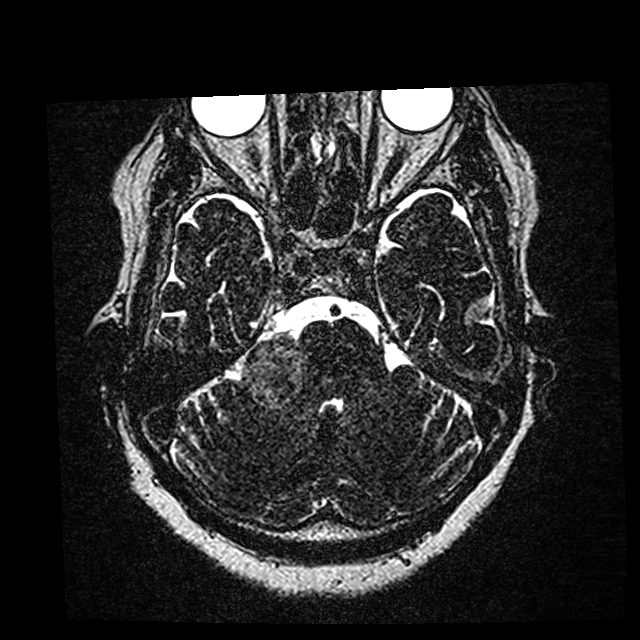
Routine MRI of the internal auditory meatuses and cerebellopontine angles, axial plane, 1.5 T, woman. The patient's left is on the viewer's right.
High-resolution T2-weighted (SPACE), slice 53 of 72 (counted upward, 0.6 mm apart).
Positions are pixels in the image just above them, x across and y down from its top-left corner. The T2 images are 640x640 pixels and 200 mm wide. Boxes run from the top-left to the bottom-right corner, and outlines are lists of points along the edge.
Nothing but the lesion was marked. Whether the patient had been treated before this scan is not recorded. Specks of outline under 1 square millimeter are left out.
Right acoustic neuroma (vestibular schwannoma): box (x1=242 y1=333 x2=309 y2=409). Longest in-plane diameter 24 mm, perpendicular width 21 mm. Compared with the bright fluid it appears gray.
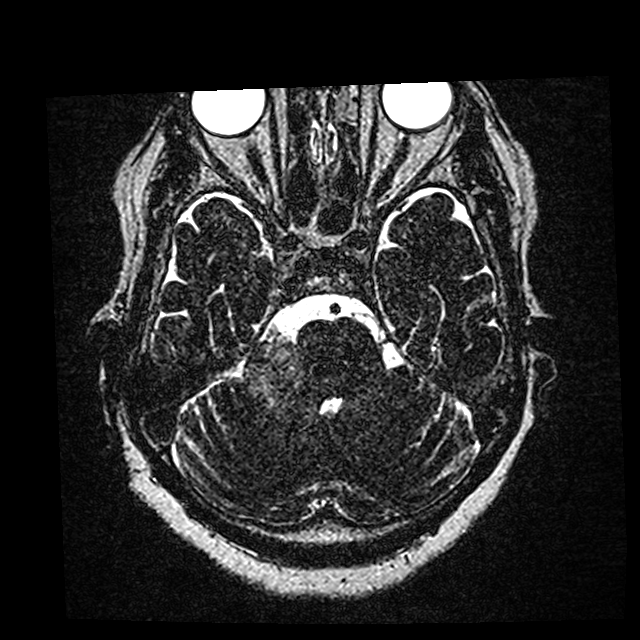
Slice 55 of 72, 1.2 mm higher.
The tumor on this image: box (x1=244 y1=331 x2=306 y2=409). Longest in-plane diameter 24 mm, perpendicular width 20 mm. Its signal is lower than that of CSF on this sequence.
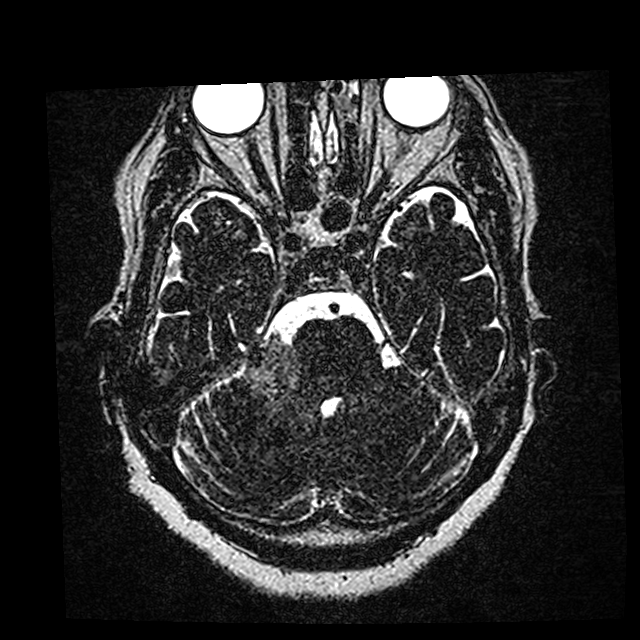
Slice 57 of 72, 1.2 mm higher.
The tumor on this image: box (x1=244 y1=335 x2=301 y2=397). Longest in-plane diameter 20 mm, perpendicular width 18 mm.
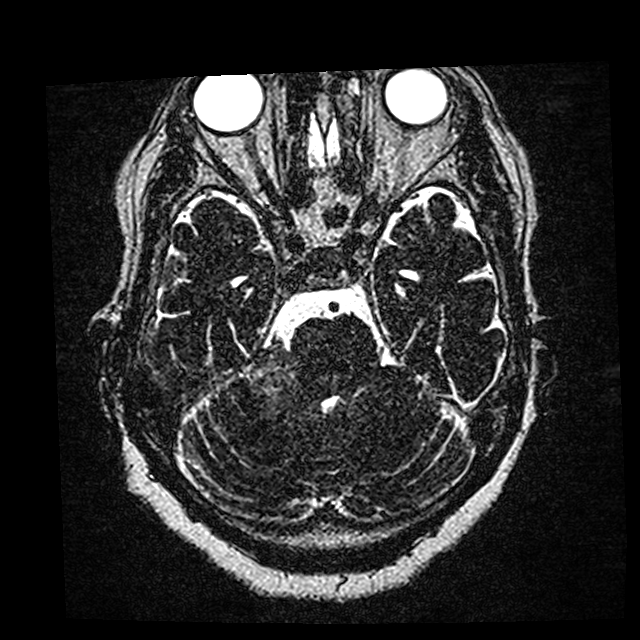
Slice 59 of 72, 1.2 mm higher.
The tumor on this image: box (x1=247 y1=343 x2=300 y2=396). Longest in-plane diameter 18 mm, perpendicular width 15 mm. Its signal is lower than that of CSF on this sequence.
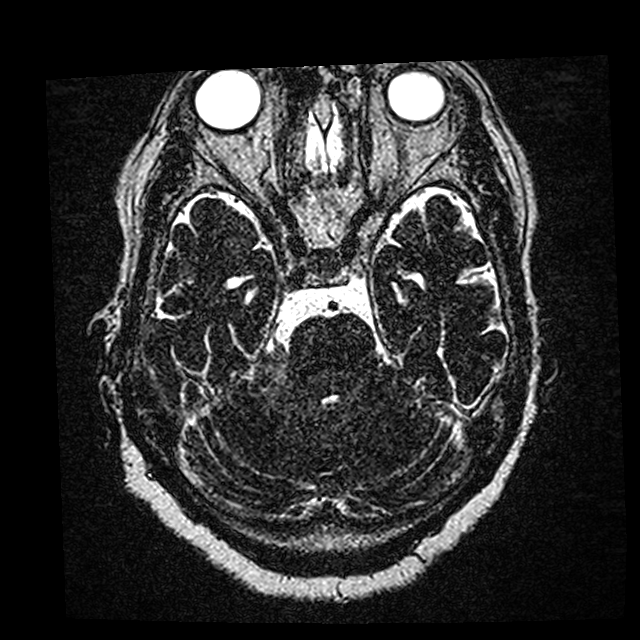
Slice 61 of 72, 1.2 mm higher.
The tumor on this image: box (x1=255 y1=347 x2=288 y2=385). Longest in-plane diameter 14 mm, perpendicular width 9.3 mm.
These levels pass through the upper part of the tumor, which is 20 mm tall in all.